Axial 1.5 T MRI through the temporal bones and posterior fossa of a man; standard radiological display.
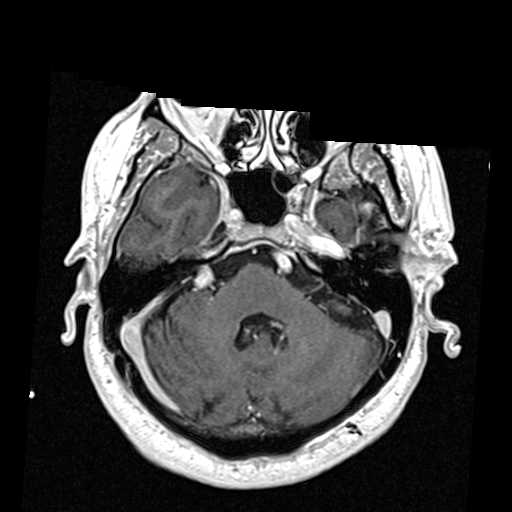
Contrast-enhanced T1-weighted image, slice 35/120 from the bottom; slice spacing 1.5 mm.
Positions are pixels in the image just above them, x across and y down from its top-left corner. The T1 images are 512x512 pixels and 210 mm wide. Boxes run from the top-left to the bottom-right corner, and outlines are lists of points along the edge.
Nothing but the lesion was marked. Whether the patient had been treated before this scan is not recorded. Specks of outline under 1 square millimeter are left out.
Right vestibular schwannoma: box left=194, top=265, right=214, bottom=290. Longest in-plane diameter 11 mm, perpendicular width 8.5 mm. It is bright after contrast.
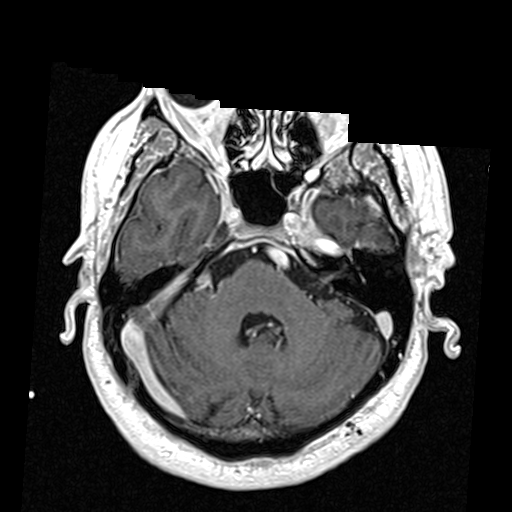
Slice 36 of 120, 1.5 mm higher.
Schwannoma, box left=196, top=269, right=211, bottom=286. Longest in-plane diameter 8.1 mm, perpendicular width 6.2 mm. This slice clips the upper edge of the tumor.
These levels pass through the upper part of a right vestibular schwannoma that spans 9 mm from bottom to top.